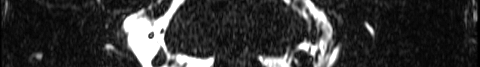
Coronal 3 T MRI through the temporal bones and posterior fossa of a male patient; standard radiological display.
T2-weighted, slice 73 of 85 (counted from the front, 0.3 mm apart).
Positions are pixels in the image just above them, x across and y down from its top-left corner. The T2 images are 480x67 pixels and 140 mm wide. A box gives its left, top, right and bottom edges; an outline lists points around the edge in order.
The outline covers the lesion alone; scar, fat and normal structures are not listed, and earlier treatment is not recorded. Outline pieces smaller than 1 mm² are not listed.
Left vestibular schwannoma: 2 parts, box x1=307, y1=23, x2=322, y2=43; box x1=325, y1=10, x2=341, y2=18.
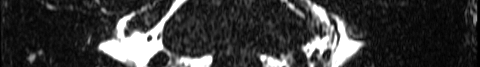
Slice 77 of 85, 1.2 mm further back.
Tumor: box x1=310, y1=28, x2=323, y2=36. Longest in-plane diameter 3.8 mm, perpendicular width 2.3 mm.
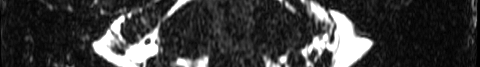
Slice 81 of 85, 1.2 mm further back.
Tumor: box x1=314, y1=30, x2=319, y2=33. Longest in-plane diameter 1.7 mm, perpendicular width 1.3 mm.
These levels pass through the back part of the tumor, which measures 14 mm from front to back in all.